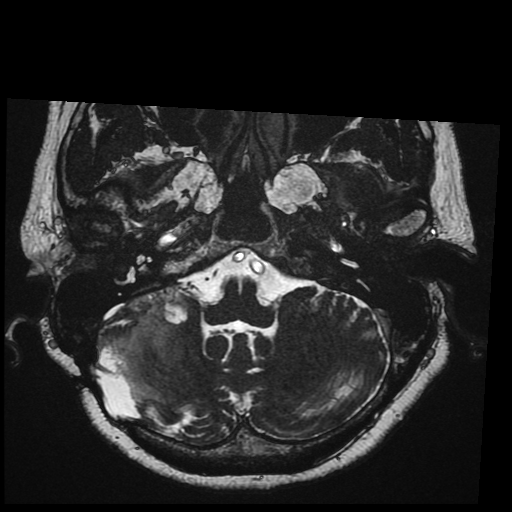
Routine MRI of the internal auditory meatuses and cerebellopontine angles, axial plane, 1.5 T, woman. The patient's left is on the viewer's right.
FIESTA, slice 22 of 64 (counted upward, 0.5 mm apart).
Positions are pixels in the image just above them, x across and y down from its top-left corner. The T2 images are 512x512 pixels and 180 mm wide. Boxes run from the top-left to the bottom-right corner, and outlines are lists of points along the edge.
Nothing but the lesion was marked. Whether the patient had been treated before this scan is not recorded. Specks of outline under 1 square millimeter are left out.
There is a right-sided vestibular schwannoma, box [163, 275, 177, 285]. On this slice it is 5.8 mm along its longest axis and 3.6 mm across.
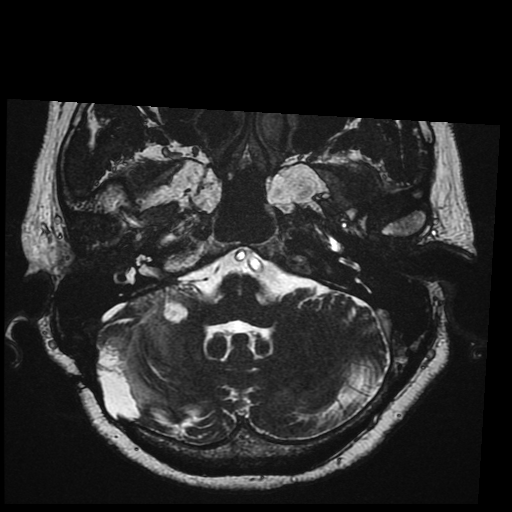
Slice 24 of 64.
Tumor: box [157, 270, 178, 288]. On this slice it is 8.8 mm along its longest axis and 5.8 mm across.
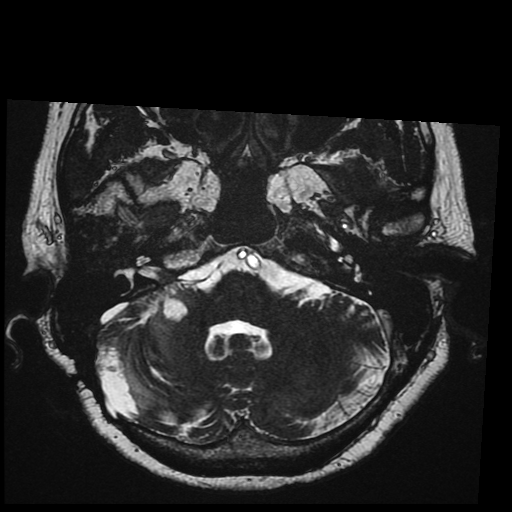
Slice 26 of 64.
Tumor: box [157, 269, 177, 286]. On this slice it is 7.7 mm along its longest axis and 5.9 mm across. Its signal is lower than that of CSF on this sequence.
Right vestibular schwannoma, 8.8 x 5.8 mm at its widest on T2, 12 mm craniocaudally; volume 0.20 cm³.